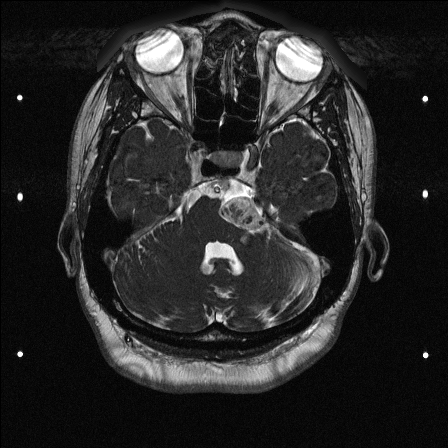
Stereotactic planning MRI (1.5 T), axial, 25-year-old woman. Standard radiological display.
Slice 22 of 80, heavily T2-weighted 3D CISS (1.5 mm spacing, numbered from below).
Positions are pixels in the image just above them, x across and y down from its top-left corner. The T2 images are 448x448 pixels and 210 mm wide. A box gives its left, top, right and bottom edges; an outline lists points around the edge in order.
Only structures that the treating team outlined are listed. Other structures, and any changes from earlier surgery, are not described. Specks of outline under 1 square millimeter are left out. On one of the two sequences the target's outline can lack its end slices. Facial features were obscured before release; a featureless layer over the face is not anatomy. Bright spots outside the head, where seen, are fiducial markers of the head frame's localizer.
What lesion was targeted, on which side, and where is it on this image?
On the patient's left side there is an acoustic neuroma (vestibular schwannoma): box left=218, top=197, right=261, bottom=229. On this slice it is 21 mm along its longest axis and 15 mm across. It is darker than the cerebrospinal fluid.
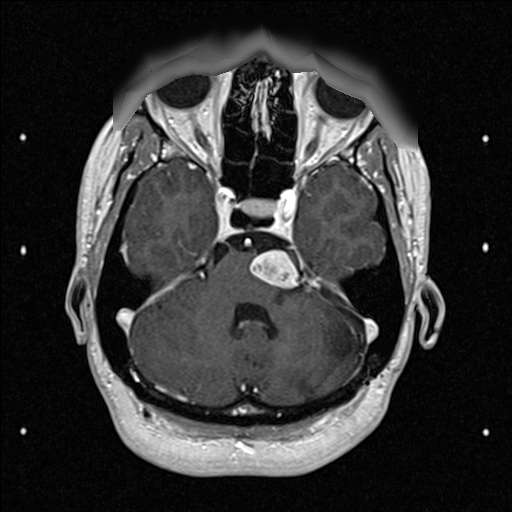
The matching contrast-enhanced T1-weighted slice (43 of 120).
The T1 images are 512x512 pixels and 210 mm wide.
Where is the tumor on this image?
Tumor: box left=249, top=251, right=299, bottom=288. On this slice it is 22 mm along its longest axis and 15 mm across. The lesion enhances.
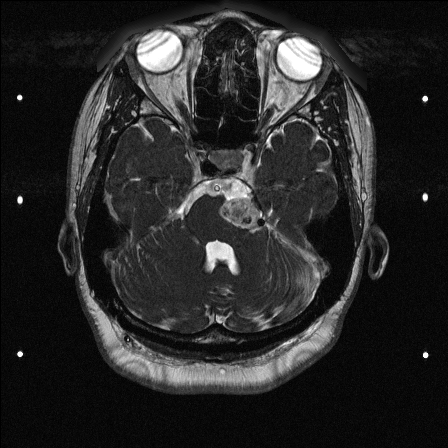
Next slice up, heavily T2-weighted 3D CISS (23 of 80).
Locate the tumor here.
Tumor: box left=219, top=198, right=259, bottom=229. On this slice it is 20 mm along its longest axis and 15 mm across.
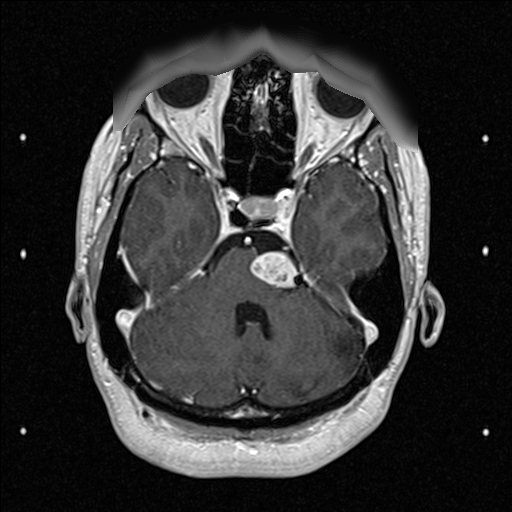
The matching contrast-enhanced T1-weighted slice (44 of 120).
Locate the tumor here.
Tumor: box left=250, top=252, right=296, bottom=288. On this slice it is 20 mm along its longest axis and 15 mm across. It enhances and is brighter than brain.
These levels pass through the upper part of a left acoustic neuroma (vestibular schwannoma) that spans 24 mm from bottom to top.